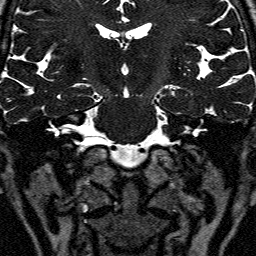
Routine clinical MRI of the inner ear region (coronal, 1 T), woman; right side of the patient on the left.
Thin-slice T2-weighted, slice 15 of 30 (counted from the front, 0.7 mm apart).
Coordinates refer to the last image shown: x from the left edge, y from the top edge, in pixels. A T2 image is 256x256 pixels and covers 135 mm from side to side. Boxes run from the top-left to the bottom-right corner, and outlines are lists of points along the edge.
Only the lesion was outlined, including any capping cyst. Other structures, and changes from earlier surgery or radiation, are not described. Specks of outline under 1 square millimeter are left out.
Left vestibular schwannoma: box left=162, top=124, right=185, bottom=136. It measures 12 x 6.4 mm on this slice (longest diameter and the width at right angles to it). It is darker than the cerebrospinal fluid.
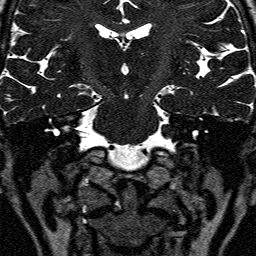
Slice 17 of 30, 1.4 mm further back.
Tumor: box left=161, top=124, right=180, bottom=139. It measures 11 x 8.9 mm on this slice (longest diameter and the width at right angles to it).
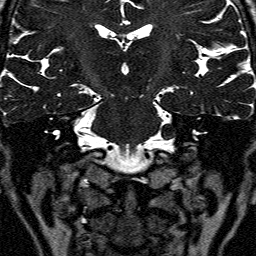
Slice 19 of 30, 1.4 mm further back.
Tumor: box left=161, top=123, right=178, bottom=141. It measures 9.7 x 9.1 mm on this slice (longest diameter and the width at right angles to it). It is darker than the cerebrospinal fluid.
These levels pass through the middle part of a left vestibular schwannoma that spans 13 mm from front to back.